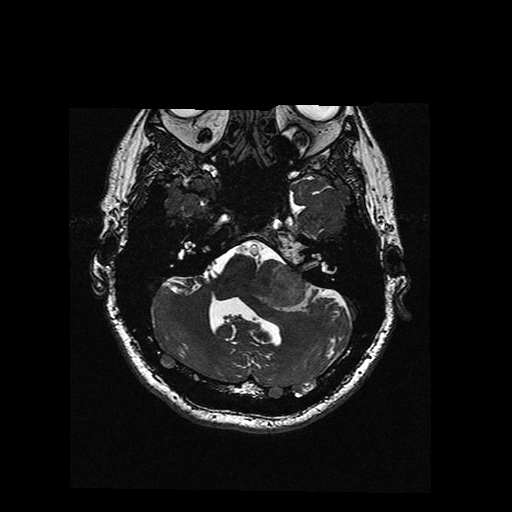
Axial MRI of the internal auditory canals at 1.5 T in a male patient, from routine clinical care. The patient's right is on the left of the image.
High-resolution T2-weighted (FIESTA), slice 56 of 144 (counted upward, 0.4 mm apart).
FINDINGS:
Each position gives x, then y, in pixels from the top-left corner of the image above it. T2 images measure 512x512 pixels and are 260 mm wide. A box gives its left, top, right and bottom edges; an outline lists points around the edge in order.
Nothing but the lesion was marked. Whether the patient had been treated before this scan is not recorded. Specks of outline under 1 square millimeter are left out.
On the patient's left side there is a vestibular schwannoma: box left=249, top=260, right=305, bottom=307. Longest in-plane diameter 29 mm, perpendicular width 26 mm. It is darker than the cerebrospinal fluid.
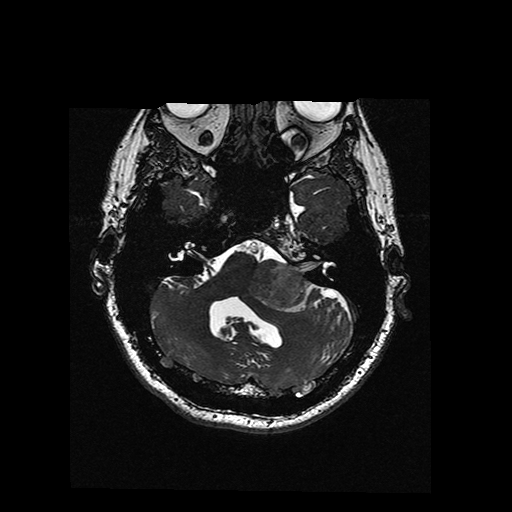
1.2 mm higher: slice 59/144.
The tumor on this image: box left=249, top=259, right=309, bottom=311. Longest in-plane diameter 31 mm, perpendicular width 28 mm. Compared with the bright fluid it appears gray.
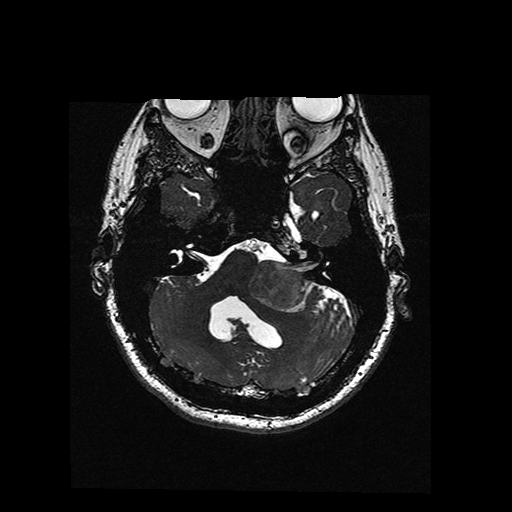
1.2 mm higher: slice 62/144.
The tumor on this image: box left=248, top=260, right=305, bottom=311. Longest in-plane diameter 31 mm, perpendicular width 29 mm. Its signal is lower than that of CSF on this sequence.
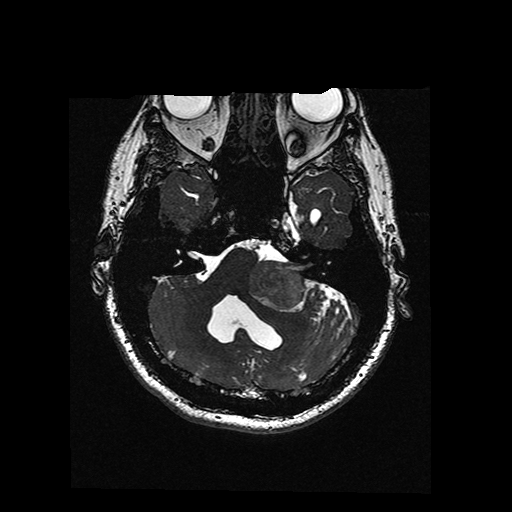
1.2 mm higher: slice 65/144.
The tumor on this image: box left=248, top=261, right=306, bottom=312. Longest in-plane diameter 31 mm, perpendicular width 29 mm.
Summary:
These levels pass through the middle part of a left vestibular schwannoma that spans 32 mm from bottom to top.